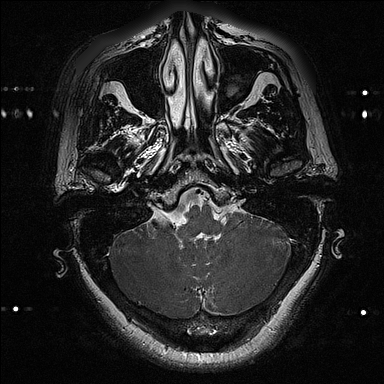
Axial MRI of the head at 1.5 T in a 54-year-old woman, acquired for Gamma Knife radiosurgery planning. The patient's right is on the left of the image.
Thin-slice T2-weighted TSE, slice 14 of 40 (counted upward, 1.5 mm apart).
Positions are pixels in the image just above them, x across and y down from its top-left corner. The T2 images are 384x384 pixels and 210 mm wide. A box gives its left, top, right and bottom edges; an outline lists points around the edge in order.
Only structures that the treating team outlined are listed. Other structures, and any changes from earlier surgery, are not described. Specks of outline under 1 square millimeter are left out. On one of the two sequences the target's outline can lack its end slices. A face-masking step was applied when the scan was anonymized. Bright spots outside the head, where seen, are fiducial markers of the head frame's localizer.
There is a right-sided acoustic neuroma (vestibular schwannoma), box x1=161, y1=215, x2=170, y2=225. Longest in-plane diameter 5.7 mm, perpendicular width 5.1 mm.
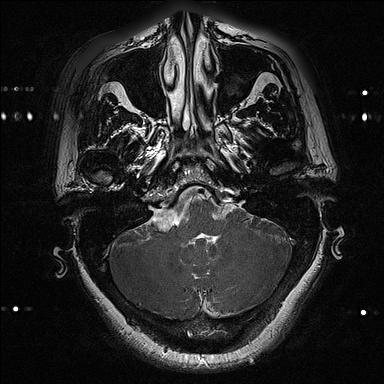
Thin-slice T2-weighted TSE, one slice higher (15/40).
The tumor on this image: outline (x=174, y=213), (x=175, y=221), (x=171, y=228), (x=168, y=230), (x=163, y=230), (x=159, y=227), (x=156, y=220), (x=156, y=216), (x=164, y=209), (x=168, y=209). Longest in-plane diameter 12 mm, perpendicular width 11 mm.
These levels pass through the lower part of the tumor, which is 21 mm tall in all.